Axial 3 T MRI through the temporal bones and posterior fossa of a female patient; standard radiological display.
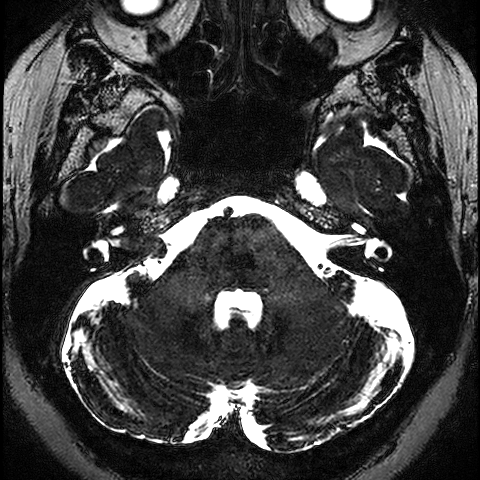
Heavily T2-weighted image, slice 25/47 from the bottom; slice spacing 0.5 mm.
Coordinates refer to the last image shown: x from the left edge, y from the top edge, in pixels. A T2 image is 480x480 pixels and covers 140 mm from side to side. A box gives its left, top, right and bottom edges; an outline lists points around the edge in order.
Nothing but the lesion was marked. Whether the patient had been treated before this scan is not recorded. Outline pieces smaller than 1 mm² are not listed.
Acoustic neuroma (vestibular schwannoma) on the right, outline (122,241), (122,247), (130,252), (149,253), (152,256), (158,257), (158,259), (167,258), (167,247), (165,245), (165,242), (160,238), (155,238), (152,236), (145,236), (145,235), (131,235), (127,238), (124,238), (124,240). It measures 14 x 6.9 mm on this slice (longest diameter and the width at right angles to it). Its signal is lower than that of CSF on this sequence.
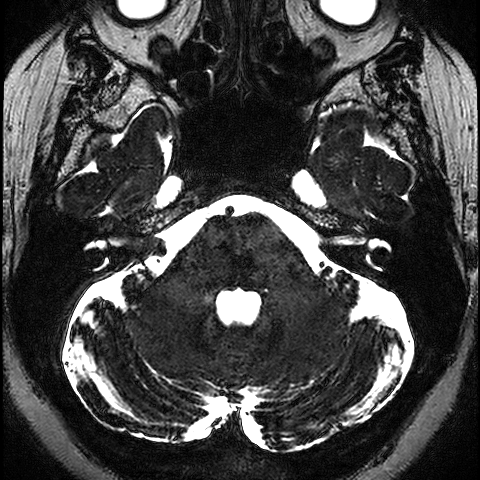
1 mm higher: slice 27/47.
The tumor on this image: outline (125,242), (125,248), (131,254), (143,260), (146,260), (147,257), (152,253), (162,254), (166,251), (166,248), (162,240), (155,238), (152,235), (131,237), (129,240). It measures 12 x 7.6 mm on this slice (longest diameter and the width at right angles to it). Its signal is lower than that of CSF on this sequence.
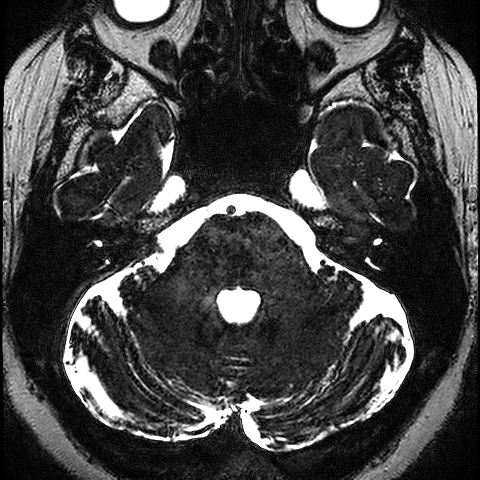
1 mm higher: slice 29/47.
The tumor on this image: box (x1=133 y1=237 x2=161 y2=263). It measures 9.8 x 4.3 mm on this slice (longest diameter and the width at right angles to it). This slice clips the upper edge of the tumor.
These levels pass through the upper part of a right acoustic neuroma (vestibular schwannoma) that spans 5.5 mm from bottom to top.